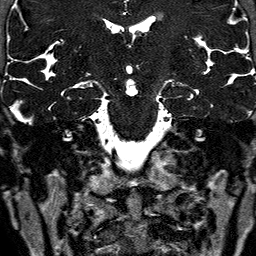
Routine clinical MRI of the inner ear region (coronal, 1.5 T), woman; right side of the patient on the left.
Slice 17 of 40, T2-weighted 3D DRIVE (0.7 mm spacing, numbered from anterior to posterior).
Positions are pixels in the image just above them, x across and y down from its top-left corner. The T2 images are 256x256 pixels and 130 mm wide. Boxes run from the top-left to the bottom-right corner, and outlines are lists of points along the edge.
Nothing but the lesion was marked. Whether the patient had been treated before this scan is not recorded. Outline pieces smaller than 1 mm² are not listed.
On the patient's left side there is a vestibular schwannoma: box {"left": 183, "top": 130, "right": 194, "bottom": 132}. On this slice it is 5.6 mm along its longest axis and 1.1 mm across. This is the most anterior slice with a tumor outline.
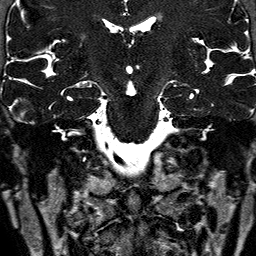
Slice 19 of 40, 1.4 mm further back.
The tumor on this image: box {"left": 180, "top": 130, "right": 200, "bottom": 136}. On this slice it is 10 mm along its longest axis and 3.6 mm across.
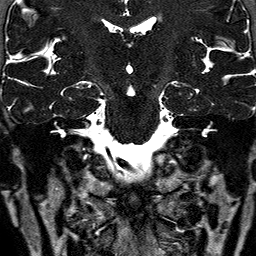
Slice 21 of 40, 1.4 mm further back.
The tumor on this image: box {"left": 178, "top": 130, "right": 200, "bottom": 136}. On this slice it is 12 mm along its longest axis and 5 mm across. Compared with the bright fluid it appears gray.
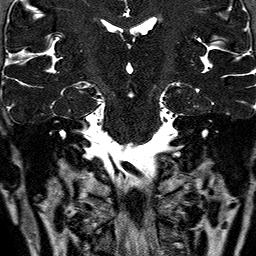
Slice 23 of 40, 1.4 mm further back.
The tumor on this image: box {"left": 178, "top": 130, "right": 196, "bottom": 136}. On this slice it is 9.4 mm along its longest axis and 4.6 mm across.
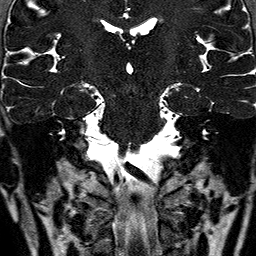
Slice 25 of 40, 1.4 mm further back.
The tumor on this image: box {"left": 180, "top": 133, "right": 188, "bottom": 134}. On this slice it is 4 mm along its longest axis and 0.9 mm across.
Largest coronal size 12 x 5 mm, anteroposterior extent 7.7 mm, volume 0.11 cm³ (from the outlines on all slices).